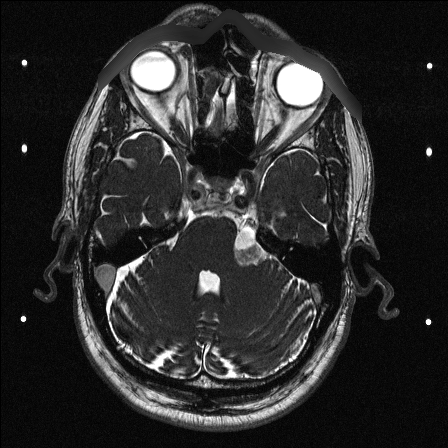
62-year-old male patient. Axial 1.5 T MRI through the skull base and posterior fossa, done to plan Gamma Knife treatment; right side of the patient on the left.
Thin-slice T2-weighted CISS image, slice 42/80 from the bottom; slice spacing 1.5 mm.
Findings:
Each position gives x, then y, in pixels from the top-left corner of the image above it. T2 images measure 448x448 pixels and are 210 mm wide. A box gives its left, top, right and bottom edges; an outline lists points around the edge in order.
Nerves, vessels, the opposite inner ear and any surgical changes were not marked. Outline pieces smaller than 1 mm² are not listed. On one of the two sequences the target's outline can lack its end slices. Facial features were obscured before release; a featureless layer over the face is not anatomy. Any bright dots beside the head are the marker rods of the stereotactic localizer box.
On the patient's left side there is an acoustic neuroma (vestibular schwannoma): box {"x1": 233, "y1": 227, "x2": 261, "y2": 267}. On this slice it is 19 mm along its longest axis and 14 mm across.
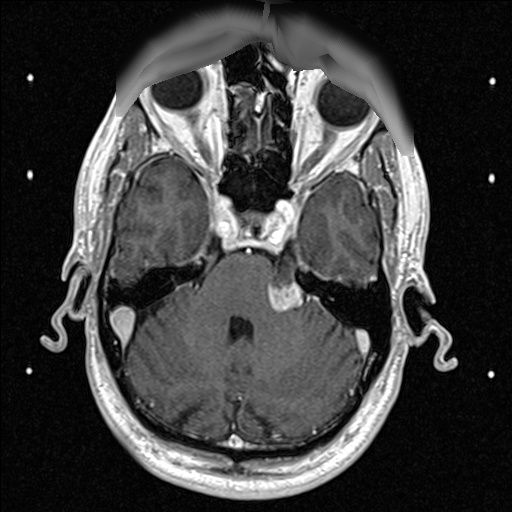
Nearly the same level, contrast-enhanced T1-weighted, slice 45/120.
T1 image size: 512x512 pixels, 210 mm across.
Tumor: box {"x1": 267, "y1": 266, "x2": 302, "y2": 312}. On this slice it is 19 mm along its longest axis and 15 mm across. Enhancement is heterogeneous, with some poorly enhancing parts.
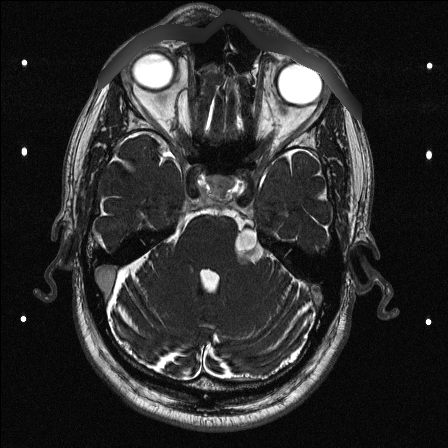
Slice 43 of 80, thin-slice T2-weighted CISS.
Tumor: box {"x1": 235, "y1": 228, "x2": 258, "y2": 263}. On this slice it is 16 mm along its longest axis and 11 mm across.
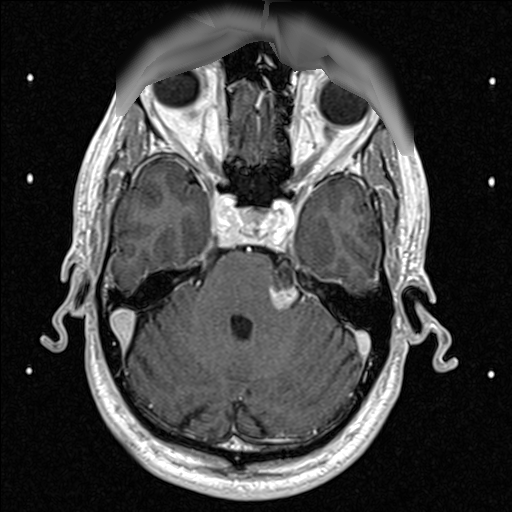
Nearly the same level, contrast-enhanced T1-weighted, slice 46/120.
Tumor: box {"x1": 269, "y1": 266, "x2": 299, "y2": 311}. On this slice it is 18 mm along its longest axis and 12 mm across. A large part of the lesion stays dark after contrast.
Impression:
These levels pass through the upper part of a left acoustic neuroma (vestibular schwannoma) that spans 20 mm from bottom to top.